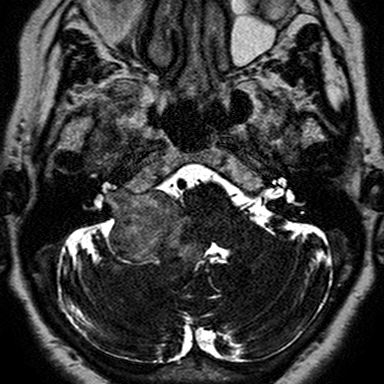
Axial 1.5 T MRI through the temporal bones and posterior fossa of a female patient; standard radiological display.
Slice 42 of 90, T2-weighted 3D DRIVE (0.6 mm spacing, numbered from below).
FINDINGS:
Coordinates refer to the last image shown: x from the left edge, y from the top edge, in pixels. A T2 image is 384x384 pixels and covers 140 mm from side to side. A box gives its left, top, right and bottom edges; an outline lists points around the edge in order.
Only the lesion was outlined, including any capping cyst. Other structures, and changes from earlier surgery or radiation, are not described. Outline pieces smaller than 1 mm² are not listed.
There is a right-sided vestibular schwannoma, outline (105,194), (115,215), (104,224), (103,234), (107,238), (107,248), (122,262), (141,264), (170,259), (197,236), (194,223), (181,202), (165,191), (136,194), (120,188), (108,190). It measures 37 x 30 mm on this slice (longest diameter and the width at right angles to it). It is darker than the cerebrospinal fluid.
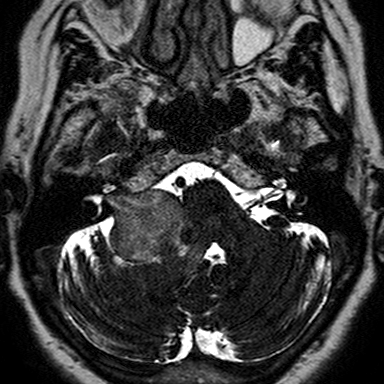
Slice 44 of 90, 1.2 mm higher.
Tumor: outline (178,197), (164,190), (134,196), (105,196), (114,214), (101,223), (102,235), (119,266), (134,268), (181,248), (190,240), (192,217). It measures 35 x 32 mm on this slice (longest diameter and the width at right angles to it).
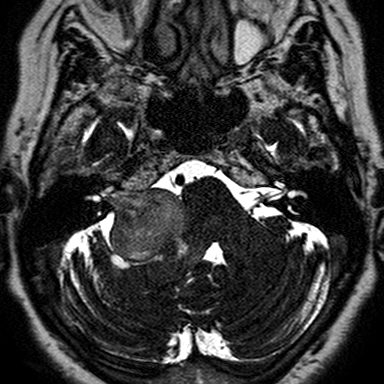
Slice 46 of 90, 1.2 mm higher.
Tumor: outline (178,195), (162,188), (149,188), (105,198), (113,208), (100,222), (100,233), (108,243), (110,252), (107,257), (113,265), (120,268), (145,266), (174,248), (189,220), (188,211). It measures 35 x 30 mm on this slice (longest diameter and the width at right angles to it).
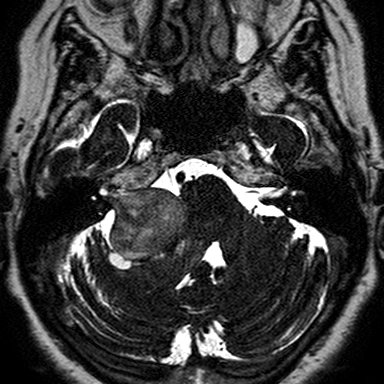
Slice 48 of 90, 1.2 mm higher.
Tumor: outline (175,193), (145,188), (132,194), (104,197), (114,206), (102,222), (102,236), (109,243), (103,256), (110,266), (119,270), (136,267), (143,258), (158,256), (185,237), (190,216). It measures 36 x 32 mm on this slice (longest diameter and the width at right angles to it).
Summary:
Largest axial size 37 x 30 mm, craniocaudal extent 32 mm, volume 14.6 cm³ (from the T2 outlines on all slices).